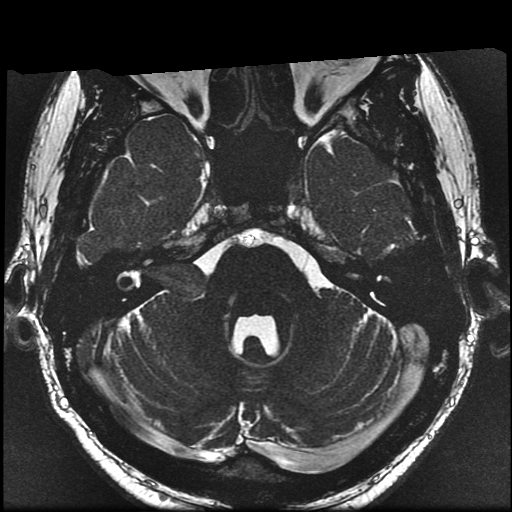
Routine clinical MRI of the inner ear region (axial, 1.5 T), male patient; right side of the patient on the left.
Heavily T2-weighted 3D FIESTA, slice 25 of 56 (counted upward, 0.5 mm apart).
Findings:
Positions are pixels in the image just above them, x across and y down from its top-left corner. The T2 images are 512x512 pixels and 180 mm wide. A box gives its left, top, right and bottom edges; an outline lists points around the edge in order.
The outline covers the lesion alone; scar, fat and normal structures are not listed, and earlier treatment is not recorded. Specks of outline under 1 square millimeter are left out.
On the patient's right side there is an acoustic neuroma (vestibular schwannoma): outline (141,270), (141,274), (147,276), (156,286), (167,289), (172,295), (183,299), (194,300), (208,289), (207,276), (203,270), (195,264), (160,264). Longest in-plane diameter 24 mm, perpendicular width 13 mm. Its signal is lower than that of CSF on this sequence.
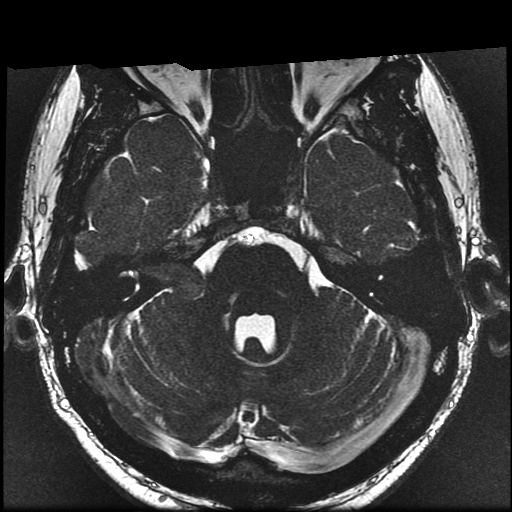
Slice 27 of 56.
The tumor on this image: outline (141,269), (142,274), (145,274), (150,279), (170,286), (177,296), (183,299), (196,300), (202,297), (207,290), (207,281), (202,275), (202,272), (197,267), (190,264), (169,264), (168,262), (160,262), (159,264), (148,265). Longest in-plane diameter 24 mm, perpendicular width 12 mm. Its signal is lower than that of CSF on this sequence.
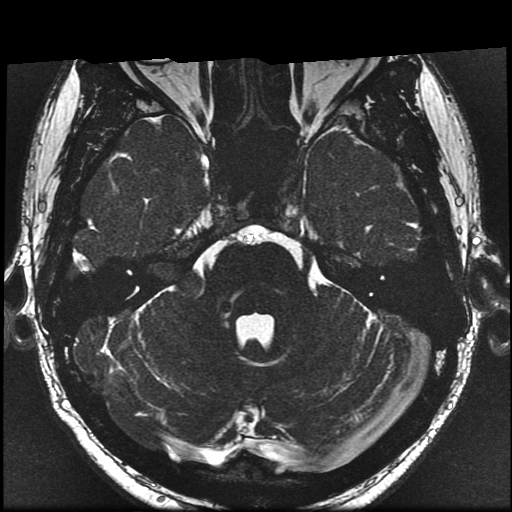
Slice 29 of 56.
The tumor on this image: outline (150,265), (151,271), (161,280), (172,282), (177,287), (182,297), (187,299), (196,299), (202,295), (205,280), (196,269), (186,271), (181,262), (160,261), (156,264). Longest in-plane diameter 21 mm, perpendicular width 11 mm.
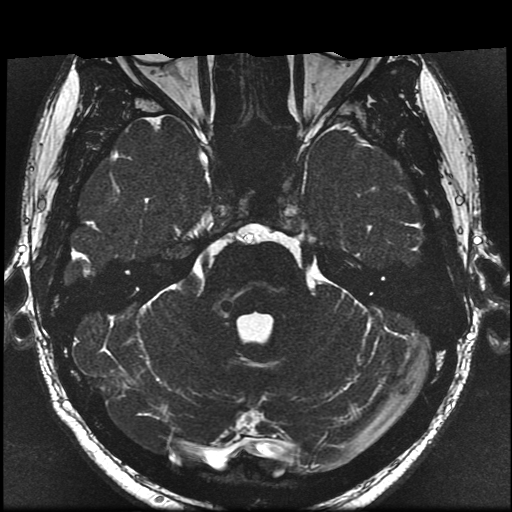
Slice 31 of 56.
The tumor on this image: 2 parts, outline (189,275), (189,277), (182,283), (182,288), (184,288), (189,293), (198,293), (199,289), (200,289), (200,279), (197,278), (195,275); box (x1=154 y1=265 x2=169 y2=276). It is darker than the cerebrospinal fluid.
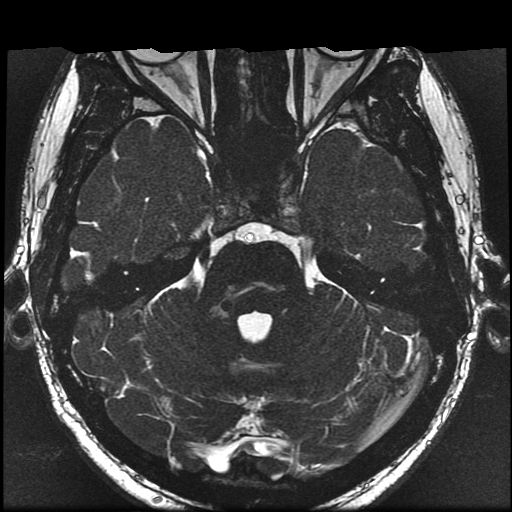
Slice 33 of 56.
The tumor on this image: box (x1=186 y1=273 x2=200 y2=288). Longest in-plane diameter 5.9 mm, perpendicular width 5.1 mm. This slice clips the upper edge of the tumor.
IMPRESSION:
The tumor is at its widest on slice 25: 24 x 13 mm. Over all slices it is 12 mm tall, with a volume of 1.5 cm³.